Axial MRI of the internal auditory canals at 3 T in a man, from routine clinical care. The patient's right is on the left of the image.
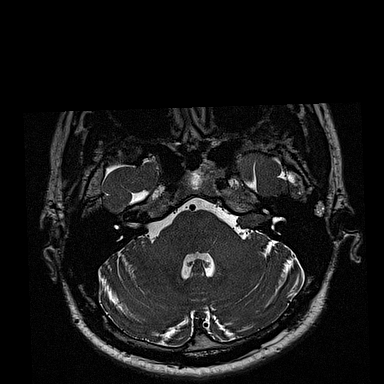
High-resolution T2-weighted (SPACE), slice 43 of 72 (counted upward, 0.5 mm apart).
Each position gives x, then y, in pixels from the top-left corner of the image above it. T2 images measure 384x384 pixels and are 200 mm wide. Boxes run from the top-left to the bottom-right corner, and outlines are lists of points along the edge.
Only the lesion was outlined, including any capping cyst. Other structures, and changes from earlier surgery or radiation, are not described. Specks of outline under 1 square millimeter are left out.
Left vestibular schwannoma: outline [237,222], [243,229], [254,228], [259,223], [262,223], [263,221], [269,220], [270,216], [266,216], [263,214], [252,213], [252,214], [248,214], [248,215], [245,215], [242,217], [238,217]. On this slice it is 17 mm along its longest axis and 7.8 mm across. It is darker than the cerebrospinal fluid.
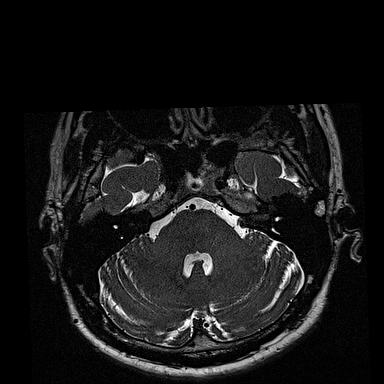
Slice 45 of 72, 1 mm higher.
The tumor on this image: outline [240,226], [242,228], [249,228], [252,226], [257,226], [257,225], [261,224], [262,222], [265,222], [268,219], [268,216], [266,216], [266,215], [259,215], [259,216], [250,215], [248,217], [243,217], [243,219], [240,222]. On this slice it is 15 mm along its longest axis and 6.8 mm across. It is darker than the cerebrospinal fluid.
Largest axial size 17 x 7.8 mm, craniocaudal extent 6.5 mm, volume 0.48 cm³ (from the T2 outlines on all slices).